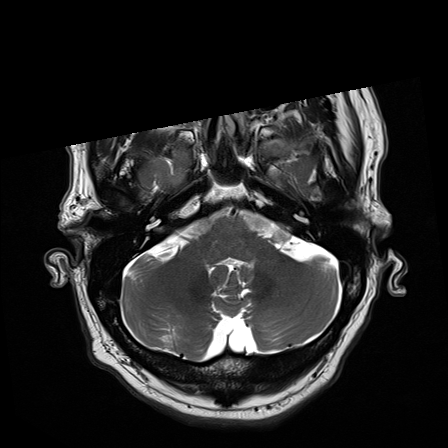
Axial 3 T MRI through the temporal bones and posterior fossa of a man; standard radiological display.
Slice 6 of 13, thin-slice T2-weighted (3.6 mm spacing, numbered from below).
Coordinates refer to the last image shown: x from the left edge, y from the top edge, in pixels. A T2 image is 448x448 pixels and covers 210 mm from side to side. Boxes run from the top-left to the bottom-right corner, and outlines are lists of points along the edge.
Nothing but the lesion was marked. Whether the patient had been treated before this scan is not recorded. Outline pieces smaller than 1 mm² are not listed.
Left acoustic neuroma (vestibular schwannoma): outline (272, 235), (272, 242), (275, 244), (282, 244), (284, 242), (287, 242), (288, 240), (290, 240), (290, 237), (291, 237), (289, 234), (285, 233), (282, 230), (276, 230). It measures 9.3 x 7 mm on this slice (longest diameter and the width at right angles to it). It is darker than the cerebrospinal fluid. The tumor's outline begins on this slice and continues upward.
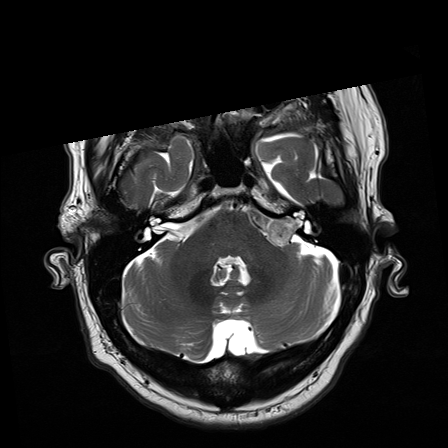
Slice 7 of 13, 3.6 mm higher.
Schwannoma, outline (297, 220), (295, 220), (290, 216), (286, 216), (285, 219), (271, 220), (269, 223), (269, 228), (268, 228), (269, 240), (276, 246), (284, 246), (285, 244), (291, 243), (291, 236), (298, 228). It measures 16 x 14 mm on this slice (longest diameter and the width at right angles to it). Its signal is lower than that of CSF on this sequence.
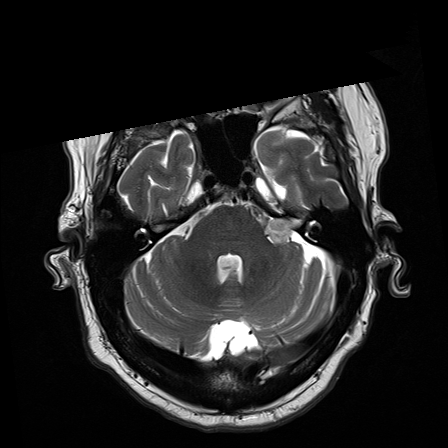
Slice 8 of 13, 3.6 mm higher.
Schwannoma, outline (269, 218), (266, 228), (265, 228), (266, 237), (269, 238), (276, 246), (281, 246), (282, 244), (285, 244), (286, 242), (288, 242), (291, 239), (291, 231), (294, 229), (292, 221), (286, 217). It measures 14 x 14 mm on this slice (longest diameter and the width at right angles to it). It is darker than the cerebrospinal fluid. This slice clips the upper edge of the tumor.
Left acoustic neuroma (vestibular schwannoma), 16 x 14 mm at its widest on T2, 11 mm craniocaudally; volume 1.2 cm³.